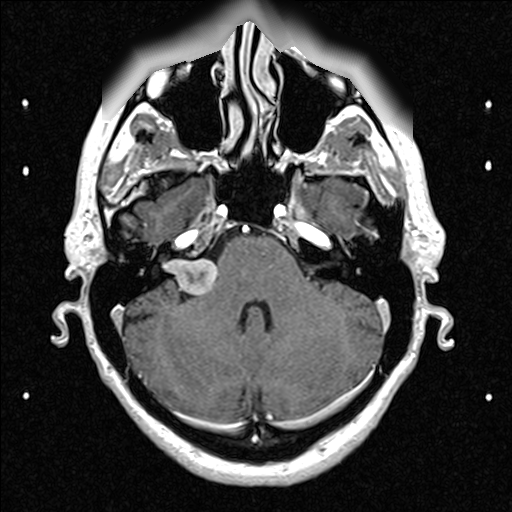
51-year-old woman. Axial 1.5 T MRI through the skull base and posterior fossa, done to plan Gamma Knife treatment; right side of the patient on the left.
Post-gadolinium T1-weighted image, slice 44/160 from the bottom; slice spacing 1 mm.
Findings:
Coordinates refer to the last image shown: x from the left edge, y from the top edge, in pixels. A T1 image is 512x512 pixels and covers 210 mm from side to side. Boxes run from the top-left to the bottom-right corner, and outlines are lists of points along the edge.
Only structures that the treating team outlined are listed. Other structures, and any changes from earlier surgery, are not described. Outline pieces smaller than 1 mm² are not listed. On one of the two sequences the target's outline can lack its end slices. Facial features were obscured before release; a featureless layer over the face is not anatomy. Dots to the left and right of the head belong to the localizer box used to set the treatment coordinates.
There is a right-sided vestibular schwannoma, box x1=162, y1=259, x2=217, y2=295. Longest in-plane diameter 23 mm, perpendicular width 16 mm. It is bright after contrast.
Cochlea on the right, box x1=158, y1=254, x2=170, y2=262.
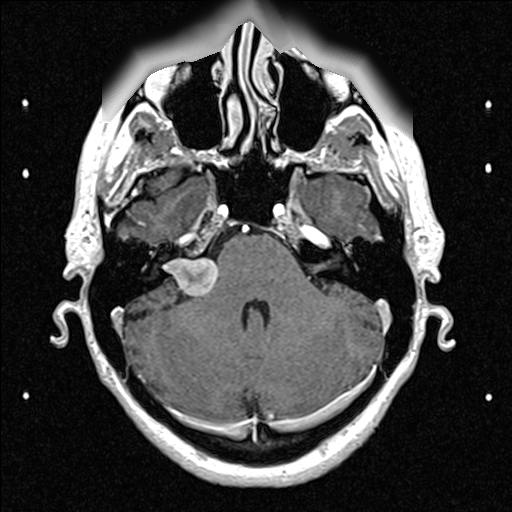
Next slice up, post-gadolinium T1-weighted (45 of 160).
Tumor: box x1=162, y1=258, x2=218, y2=296. Longest in-plane diameter 23 mm, perpendicular width 16 mm. It is bright after contrast.
Cochlea on the right, box x1=158, y1=255, x2=168, y2=262.
Summary:
These levels pass through the middle part of a right vestibular schwannoma that spans 19 mm from bottom to top.
The shortest distance from the tumor to the cochlea, over all slices, is 1.3 mm.